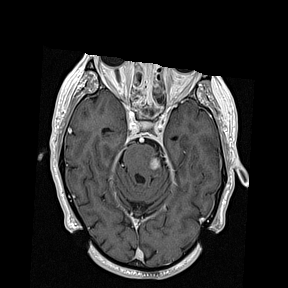
Axial MRI of the internal auditory canals at 1.5 T in a man, from routine clinical care. The patient's right is on the left of the image.
Contrast-enhanced T1-weighted image, slice 45/120 from the bottom; slice spacing 1.5 mm.
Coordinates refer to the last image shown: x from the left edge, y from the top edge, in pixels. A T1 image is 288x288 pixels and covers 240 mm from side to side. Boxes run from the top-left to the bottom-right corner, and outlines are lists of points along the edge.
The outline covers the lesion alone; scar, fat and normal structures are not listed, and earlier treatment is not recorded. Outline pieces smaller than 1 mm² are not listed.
Vestibular schwannoma on the left, outline (152, 158), (151, 162), (150, 162), (150, 169), (151, 170), (157, 170), (160, 167), (160, 159), (159, 158). It measures 12 x 9.8 mm on this slice (longest diameter and the width at right angles to it). The lesion enhances.
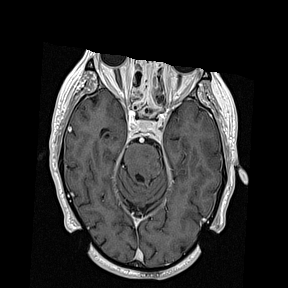
Slice 46 of 120, 1.5 mm higher.
Tumor: outline (154, 159), (152, 161), (152, 168), (159, 169), (160, 161), (158, 159). It measures 9.2 x 8.4 mm on this slice (longest diameter and the width at right angles to it). This is the highest slice with a tumor outline.
These levels pass through the upper part of the tumor, which is 30 mm tall in all.